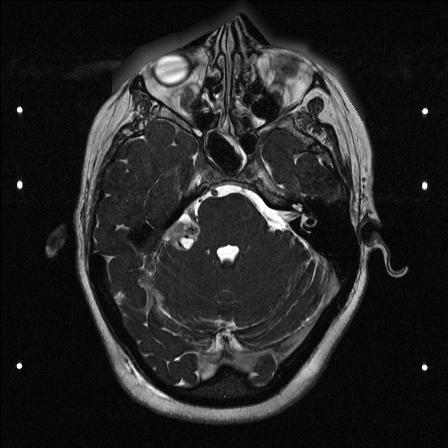
Stereotactic planning MRI (1.5 T), axial, 59-year-old female patient. Standard radiological display.
Heavily T2-weighted 3D CISS image, slice 37/80 from the bottom; slice spacing 1.5 mm.
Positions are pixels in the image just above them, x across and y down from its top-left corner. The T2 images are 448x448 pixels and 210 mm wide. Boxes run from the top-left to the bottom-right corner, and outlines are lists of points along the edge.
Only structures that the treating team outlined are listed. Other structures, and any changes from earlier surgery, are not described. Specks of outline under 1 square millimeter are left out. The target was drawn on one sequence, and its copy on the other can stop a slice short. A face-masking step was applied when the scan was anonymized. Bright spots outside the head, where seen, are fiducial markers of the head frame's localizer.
On the patient's right side there is a vestibular schwannoma (acoustic neuroma): outline (199,225), (201,228), (197,240), (187,251), (179,251), (175,248), (170,242), (168,237), (168,232), (174,224), (181,221), (191,221). Longest in-plane diameter 16 mm, perpendicular width 14 mm.
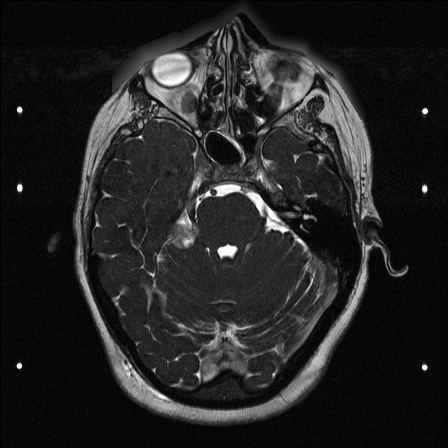
Heavily T2-weighted 3D CISS, one slice higher (38/80).
Schwannoma, outline (198,228), (198,233), (195,239), (184,250), (177,249), (172,243), (170,236), (171,230), (176,224), (184,223), (194,224). Longest in-plane diameter 14 mm, perpendicular width 12 mm.
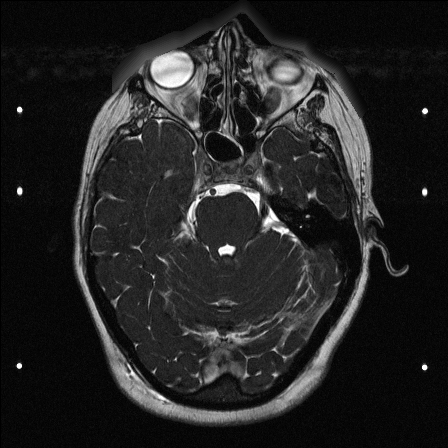
Heavily T2-weighted 3D CISS, one slice higher (39/80).
Schwannoma, outline (190,231), (190,236), (186,240), (181,242), (177,240), (177,234), (181,230), (187,229). Longest in-plane diameter 7.2 mm, perpendicular width 5.4 mm.
These levels pass through the upper part of a right vestibular schwannoma (acoustic neuroma) that spans 16 mm from bottom to top.